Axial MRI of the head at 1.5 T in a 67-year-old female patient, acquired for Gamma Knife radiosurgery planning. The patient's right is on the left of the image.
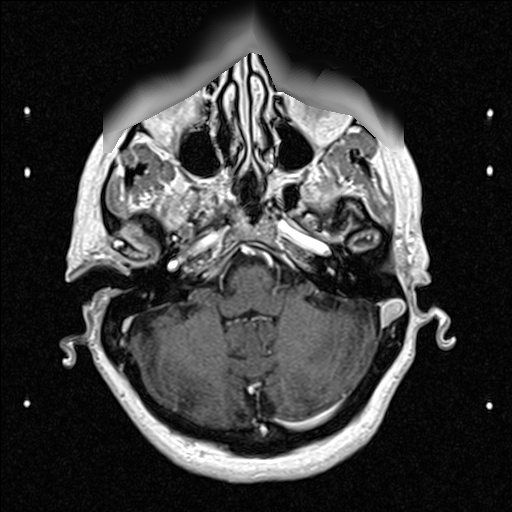
Contrast-enhanced T1-weighted 3D gradient-echo, slice 40 of 120 (counted upward, 1.5 mm apart).
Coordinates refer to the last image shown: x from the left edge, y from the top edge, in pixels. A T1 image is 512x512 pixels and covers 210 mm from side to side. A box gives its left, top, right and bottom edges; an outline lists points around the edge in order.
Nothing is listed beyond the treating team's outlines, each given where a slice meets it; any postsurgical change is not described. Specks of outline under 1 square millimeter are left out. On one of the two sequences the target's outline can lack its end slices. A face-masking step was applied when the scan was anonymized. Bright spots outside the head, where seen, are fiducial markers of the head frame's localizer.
Vestibular schwannoma on the left, box {"left": 328, "top": 267, "right": 335, "bottom": 275}. On this slice it is 3.6 mm along its longest axis and 2.1 mm across. It is bright after contrast. This is the lowest slice with a tumor outline.
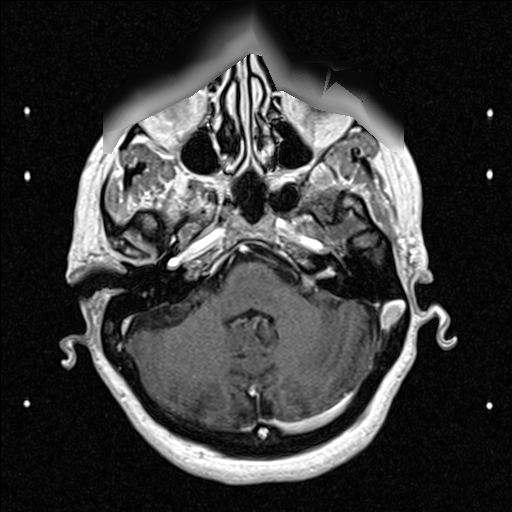
Next slice up, contrast-enhanced T1-weighted 3D gradient-echo (41 of 120).
Schwannoma, outline [304,285], [303,275], [311,276], [317,275], [328,267], [332,267], [335,273], [334,276], [317,279], [314,281], [314,286], [310,288], [306,288]. On this slice it is 14 mm along its longest axis and 5.8 mm across. It enhances unevenly, with darker areas inside.
These levels pass through the lower part of a left vestibular schwannoma that spans 9 mm from bottom to top.